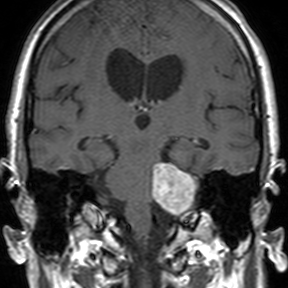
Coronal 1.5 T MRI through the temporal bones and posterior fossa of a man; standard radiological display.
Slice 8 of 16, contrast-enhanced T1-weighted (3.3 mm spacing, numbered from anterior to posterior).
FINDINGS:
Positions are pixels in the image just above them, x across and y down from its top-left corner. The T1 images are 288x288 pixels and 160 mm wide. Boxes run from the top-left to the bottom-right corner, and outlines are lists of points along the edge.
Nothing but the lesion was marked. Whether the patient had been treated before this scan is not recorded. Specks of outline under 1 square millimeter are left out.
Left vestibular schwannoma: outline (156 163), (152 167), (152 198), (170 215), (182 215), (184 211), (190 210), (196 201), (196 191), (199 185), (196 182), (197 177), (180 170), (176 164). It measures 32 x 27 mm on this slice (longest diameter and the width at right angles to it). It enhances strongly and fairly evenly.
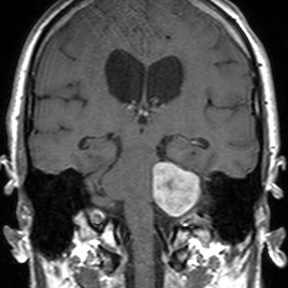
Slice 9 of 16.
Schwannoma, outline (155 163), (152 167), (152 198), (169 216), (184 216), (200 201), (199 198), (203 192), (199 188), (201 185), (200 176), (194 172), (183 170), (178 164), (170 161). It measures 34 x 29 mm on this slice (longest diameter and the width at right angles to it). The lesion enhances.
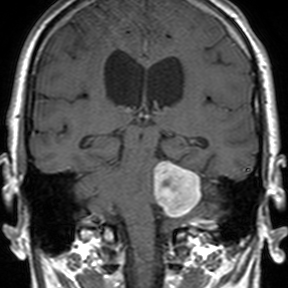
Slice 10 of 16.
Schwannoma, outline (156 163), (152 170), (154 174), (152 198), (156 200), (158 206), (166 212), (167 216), (171 218), (185 216), (203 198), (201 194), (203 191), (200 189), (200 175), (170 161). It measures 34 x 29 mm on this slice (longest diameter and the width at right angles to it).
IMPRESSION:
The tumor is at its largest in this plane on slice 9: 34 x 29 mm. Over all slices it spans 36 mm from front to back, with a volume of 14.8 cm³.